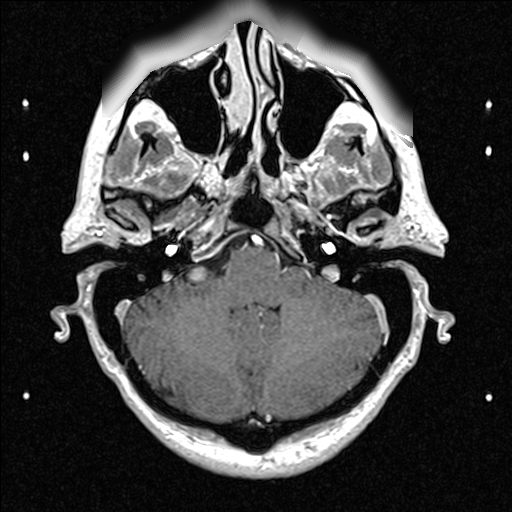
Axial MRI of the head at 1.5 T in a 51-year-old female patient, acquired for Gamma Knife radiosurgery planning. The patient's right is on the left of the image.
Contrast-enhanced T1-weighted 3D gradient-echo image, slice 38/160 from the bottom; slice spacing 1 mm.
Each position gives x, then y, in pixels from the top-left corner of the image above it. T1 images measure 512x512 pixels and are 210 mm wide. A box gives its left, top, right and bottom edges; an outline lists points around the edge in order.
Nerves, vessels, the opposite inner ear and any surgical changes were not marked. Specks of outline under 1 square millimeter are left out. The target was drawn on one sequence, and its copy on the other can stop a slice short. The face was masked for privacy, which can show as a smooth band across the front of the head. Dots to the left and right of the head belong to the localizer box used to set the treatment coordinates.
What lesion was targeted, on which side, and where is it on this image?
Vestibular schwannoma on the right, box (x1=190 y1=267 x2=205 y2=281). On this slice it is 6.8 mm along its longest axis and 5.7 mm across. It enhances and is brighter than brain. This is the lowest slice with a tumor outline.
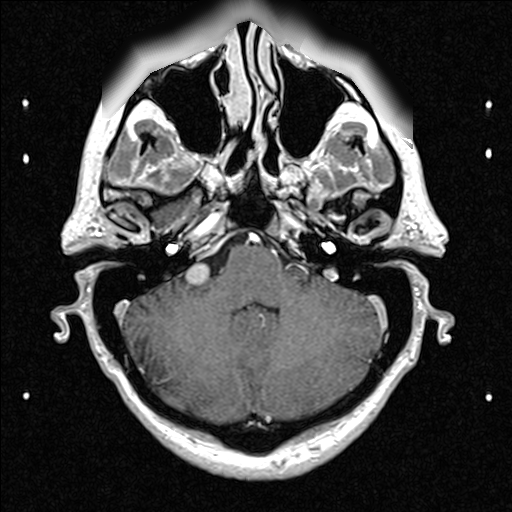
Contrast-enhanced T1-weighted 3D gradient-echo, one slice higher (39/160).
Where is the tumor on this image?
Schwannoma, box (x1=186 y1=264 x2=209 y2=285). On this slice it is 10 mm along its longest axis and 8.3 mm across. It enhances strongly and fairly evenly.
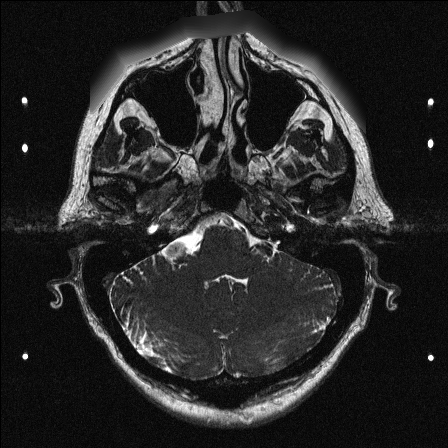
Nearly the same level, heavily T2-weighted 3D CISS, slice 30/80.
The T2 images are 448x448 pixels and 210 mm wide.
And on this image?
Schwannoma, box (x1=167 y1=242 x2=184 y2=258). On this slice it is 8.6 mm along its longest axis and 7.1 mm across. It is darker than the cerebrospinal fluid.
These levels pass through the lower part of the tumor, which is 19 mm tall in all.